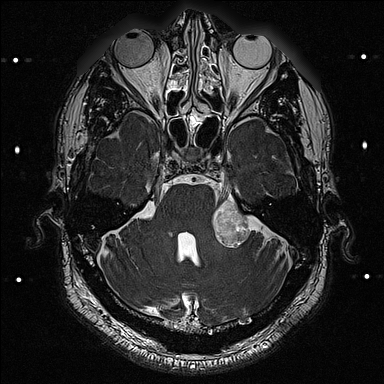
MRI through the posterior fossa, axial plane, 1.5 T. 60-year-old male patient; planning study for stereotactic radiosurgery. Anterior is up and the patient's left is on the viewer's right.
T2-weighted 3D turbo spin-echo, slice 23 of 40 (counted upward, 1.5 mm apart).
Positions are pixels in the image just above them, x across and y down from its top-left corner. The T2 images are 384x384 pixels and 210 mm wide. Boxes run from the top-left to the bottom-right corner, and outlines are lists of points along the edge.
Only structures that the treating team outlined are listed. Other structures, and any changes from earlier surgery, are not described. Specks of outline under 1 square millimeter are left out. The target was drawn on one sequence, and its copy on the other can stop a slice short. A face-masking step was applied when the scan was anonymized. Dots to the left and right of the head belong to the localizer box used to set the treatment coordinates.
Vestibular schwannoma (acoustic neuroma) on the left, outline (247,237), (241,243), (230,247), (221,244), (215,235), (215,217), (219,213), (225,212), (227,206), (230,205), (237,207), (247,218), (249,229). On this slice it is 23 mm along its longest axis and 19 mm across.
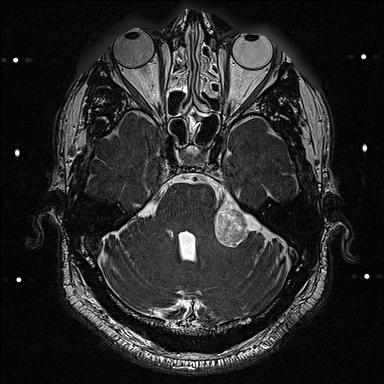
Next slice up, T2-weighted 3D turbo spin-echo (24 of 40).
The tumor on this image: outline (247,235), (243,240), (237,244), (230,246), (222,244), (219,241), (215,234), (217,218), (220,214), (229,209), (239,212), (243,216), (247,226). On this slice it is 20 mm along its longest axis and 18 mm across.
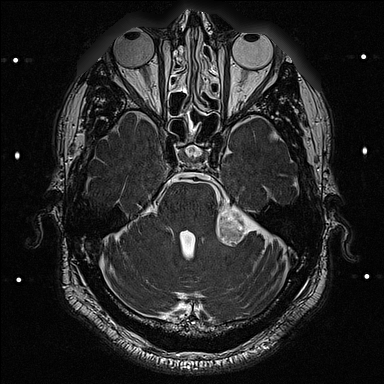
Next slice up, T2-weighted 3D turbo spin-echo (25 of 40).
The tumor on this image: outline (239,241), (236,244), (229,244), (223,243), (219,240), (216,231), (217,223), (219,218), (224,213), (229,211), (234,213), (238,215), (242,220), (245,230), (245,234). On this slice it is 18 mm along its longest axis and 16 mm across.
These levels pass through the upper part of a left vestibular schwannoma (acoustic neuroma) that spans 27 mm from bottom to top.